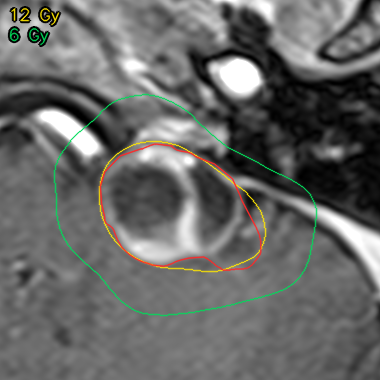
Radiosurgery plan review: outlines and dose lines on magnified axial MRI, field 52 mm wide, radiological orientation. 63-year-old woman.
Contrast-enhanced T1-weighted, lower part of the target.
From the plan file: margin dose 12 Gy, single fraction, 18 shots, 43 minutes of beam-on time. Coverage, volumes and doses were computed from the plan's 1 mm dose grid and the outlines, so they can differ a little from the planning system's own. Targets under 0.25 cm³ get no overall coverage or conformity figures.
A left acoustic neuroma (vestibular schwannoma) is outlined in red. The prescription dose of 12 Gy is drawn in yellow and the 6 Gy isodose in green. On this slice about 98% of the target is inside the prescription isodose.
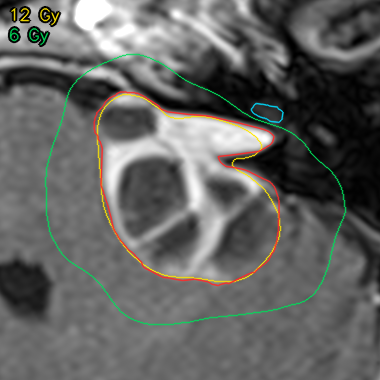
Contrast-enhanced T1-weighted, largest cross-section of the target.
Cyan: the left cochlea. On this slice about 95% of the target is inside the prescription isodose. The cochlea lies outside the 6 Gy line on this slice.
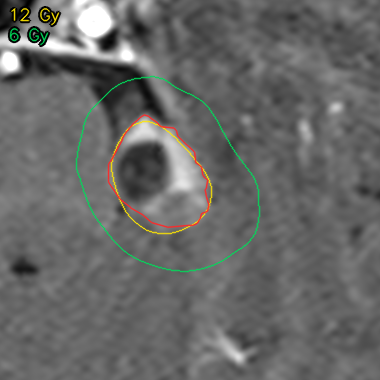
Upper level, contrast-enhanced T1-weighted.
On this slice about 96% of the target is inside the prescription isodose.
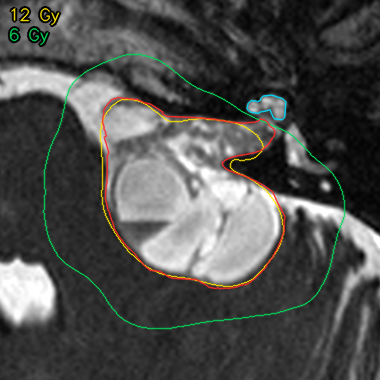
Cochlear level, high-resolution T2-weighted (CISS).
On this slice about 97% of the target is inside the prescription isodose. The cochlea lies outside the 6 Gy line on this slice.
The target volume is 7.7 cm³ and the prescription isodose volume is 7.9 cm³. Coverage is about 96% and selectivity about 0.94, for a Paddick conformity index of about 0.90. The gradient index is about 2.8. The maximum dose is about 26 Gy, so the prescription falls on the 46% isodose.
Over all its slices, the cochlea receives a mean dose of about 3.3 Gy and a maximum of about 5.3 Gy.